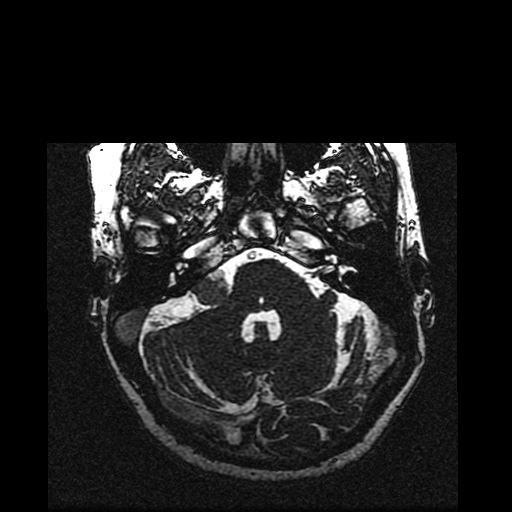
Routine MRI of the internal auditory meatuses and cerebellopontine angles, axial plane, 1.5 T, woman. The patient's left is on the viewer's right. The plane is angled, so extents across slices are measured along the stack.
FIESTA image, slice 56/116 from the bottom; slice spacing 0.4 mm.
Findings:
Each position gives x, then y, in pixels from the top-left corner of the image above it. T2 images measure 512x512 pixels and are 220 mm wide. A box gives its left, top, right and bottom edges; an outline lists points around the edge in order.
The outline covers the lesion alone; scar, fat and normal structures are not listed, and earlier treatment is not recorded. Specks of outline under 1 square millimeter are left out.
Right vestibular schwannoma: outline (221 269), (217 269), (214 273), (211 273), (202 279), (197 279), (192 286), (192 291), (195 294), (199 294), (200 301), (205 305), (221 304), (227 300), (228 282), (224 279), (224 272). On this slice it is 17 mm along its longest axis and 16 mm across. Its signal is lower than that of CSF on this sequence.
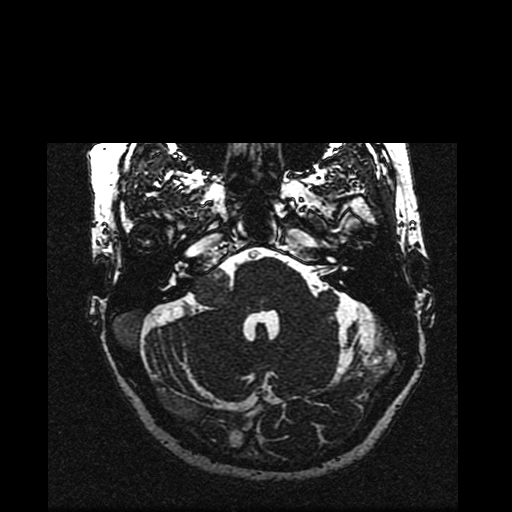
1.2 mm higher: slice 59/116.
Schwannoma, outline (196 276), (191 282), (191 290), (195 293), (195 297), (203 305), (219 307), (228 301), (230 294), (230 277), (226 271), (223 271), (222 269), (215 269), (208 274). On this slice it is 18 mm along its longest axis and 17 mm across. Its signal is lower than that of CSF on this sequence.
Summary:
These levels pass through the lower part of the tumor, which is 22 mm tall in all.